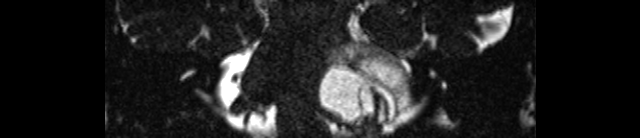
Coronal 1.5 T MRI through the temporal bones and posterior fossa of a man; standard radiological display. The slices were reformatted from a 3D acquisition.
High-resolution T2-weighted (SPACE), slice 47 of 100 (counted from the front, 0.4 mm apart).
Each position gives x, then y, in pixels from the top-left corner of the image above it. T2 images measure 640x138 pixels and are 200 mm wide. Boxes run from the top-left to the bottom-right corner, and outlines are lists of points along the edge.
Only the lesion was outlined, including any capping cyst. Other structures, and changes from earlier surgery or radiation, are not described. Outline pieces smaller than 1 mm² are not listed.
Vestibular schwannoma on the left, outline [348, 42], [326, 57], [328, 67], [318, 85], [325, 118], [358, 124], [361, 130], [385, 129], [413, 108], [415, 100], [410, 96], [414, 86], [409, 82], [408, 68], [402, 57], [367, 40]. On this slice it is 32 mm along its longest axis and 29 mm across.
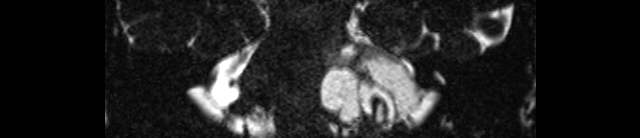
1.2 mm further back: slice 50/100.
The tumor on this image: outline [326, 57], [327, 68], [318, 85], [325, 118], [354, 124], [360, 130], [381, 130], [405, 124], [408, 116], [419, 108], [422, 99], [417, 84], [412, 82], [411, 71], [402, 56], [388, 52], [384, 46], [351, 42]. On this slice it is 33 mm along its longest axis and 28 mm across.
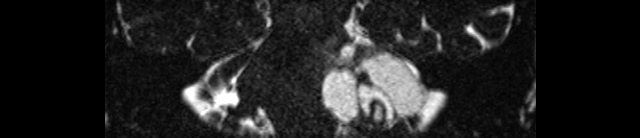
1.2 mm further back: slice 53/100.
The tumor on this image: outline [326, 59], [328, 68], [319, 84], [326, 118], [360, 130], [381, 130], [420, 117], [424, 90], [403, 56], [379, 46], [351, 43], [339, 47]. On this slice it is 34 mm along its longest axis and 29 mm across.
These levels pass through the middle part of the tumor, which measures 34 mm from front to back in all.